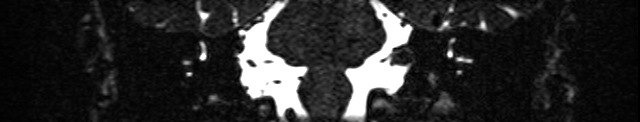
Coronal 1.5 T MRI through the temporal bones and posterior fossa of a man; standard radiological display. These are multiplanar reformats.
Thin-slice T2-weighted, slice 53 of 88 (counted from the front, 0.6 mm apart).
Findings:
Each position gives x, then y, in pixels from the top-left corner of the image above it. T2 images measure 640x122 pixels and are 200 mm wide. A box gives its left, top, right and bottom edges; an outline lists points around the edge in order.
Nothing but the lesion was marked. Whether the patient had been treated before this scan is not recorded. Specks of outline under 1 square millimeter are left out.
Left vestibular schwannoma: box x1=391, y1=46, x2=416, y2=66. On this slice it is 8.4 mm along its longest axis and 6.7 mm across. Compared with the bright fluid it appears gray.
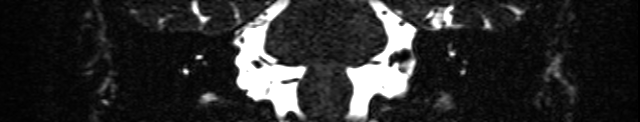
1.2 mm further back: slice 55/88.
The tumor on this image: box x1=393, y1=50, x2=411, y2=63. On this slice it is 6.3 mm along its longest axis and 4.4 mm across.
IMPRESSION:
These levels pass through the back part of the tumor, which measures 9 mm from front to back in all.